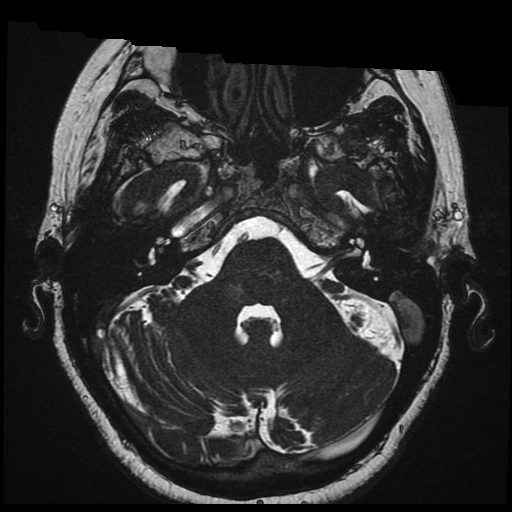
Routine clinical MRI of the inner ear region (axial, 1.5 T), woman; right side of the patient on the left. The plane is angled, so extents across slices are measured along the stack.
High-resolution T2-weighted (FIESTA) image, slice 31/64 from the bottom; slice spacing 0.5 mm.
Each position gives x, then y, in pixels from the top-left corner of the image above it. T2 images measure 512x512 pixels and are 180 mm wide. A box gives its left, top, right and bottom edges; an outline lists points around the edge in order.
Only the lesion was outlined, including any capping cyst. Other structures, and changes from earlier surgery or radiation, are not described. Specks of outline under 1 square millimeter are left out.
There is a right-sided acoustic neuroma (vestibular schwannoma), box left=186, top=259, right=196, bottom=265. On this slice it is 4 mm along its longest axis and 1.8 mm across. This slice clips the lower edge of the tumor.
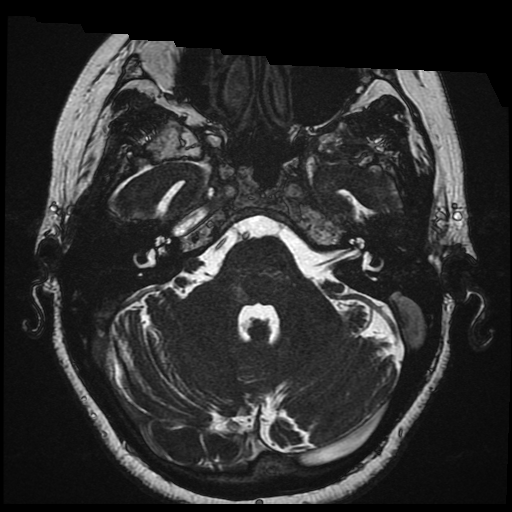
1 mm higher: slice 33/64.
Tumor: box left=183, top=257, right=200, bottom=271. On this slice it is 6.7 mm along its longest axis and 4.7 mm across.
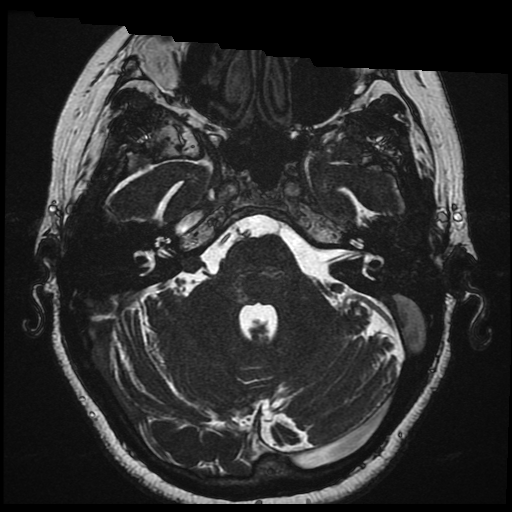
1 mm higher: slice 35/64.
Tumor: outline [180, 259], [180, 263], [182, 265], [182, 268], [185, 271], [188, 271], [190, 273], [194, 273], [197, 269], [201, 268], [201, 266], [203, 264], [202, 261], [197, 257], [186, 257], [186, 258], [181, 258]. On this slice it is 8.2 mm along its longest axis and 6 mm across. Compared with the bright fluid it appears gray.
These levels pass through the lower part of the tumor, which is 6.5 mm tall in all.